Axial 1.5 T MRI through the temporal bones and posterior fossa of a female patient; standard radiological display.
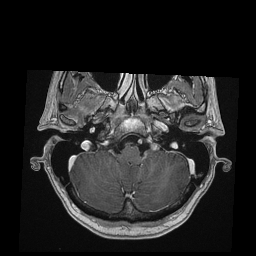
Contrast-enhanced T1-weighted image, slice 31/116 from the bottom; slice spacing 1.5 mm.
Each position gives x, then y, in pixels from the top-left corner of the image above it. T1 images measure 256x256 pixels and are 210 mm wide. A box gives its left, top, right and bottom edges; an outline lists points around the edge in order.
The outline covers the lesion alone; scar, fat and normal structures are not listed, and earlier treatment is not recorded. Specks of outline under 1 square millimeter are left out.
Vestibular schwannoma (acoustic neuroma) on the left, box [150, 143, 160, 151]. It measures 9 x 7.2 mm on this slice (longest diameter and the width at right angles to it). The lesion enhances. The tumor's outline begins on this slice and continues upward.
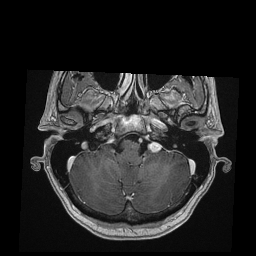
1.5 mm higher: slice 32/116.
Schwannoma, box [147, 141, 162, 153]. It measures 13 x 10 mm on this slice (longest diameter and the width at right angles to it).
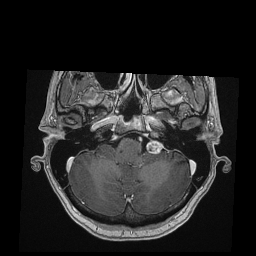
1.5 mm higher: slice 33/116.
Schwannoma, box [146, 140, 164, 154]. It measures 15 x 12 mm on this slice (longest diameter and the width at right angles to it). Enhancement is heterogeneous, with some poorly enhancing parts.
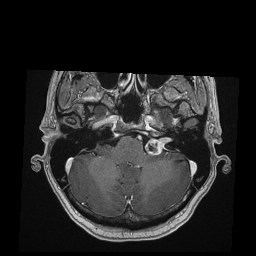
1.5 mm higher: slice 34/116.
Schwannoma, box [145, 137, 174, 156]. It measures 26 x 16 mm on this slice (longest diameter and the width at right angles to it).
These levels pass through the lower part of the tumor, which is 20 mm tall in all.